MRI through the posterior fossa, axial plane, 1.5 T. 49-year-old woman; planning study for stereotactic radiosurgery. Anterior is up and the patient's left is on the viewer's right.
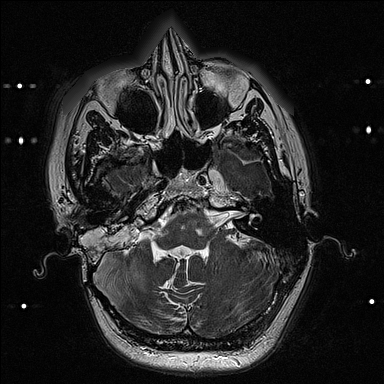
High-resolution T2-weighted image, slice 16/40 from the bottom; slice spacing 1.5 mm.
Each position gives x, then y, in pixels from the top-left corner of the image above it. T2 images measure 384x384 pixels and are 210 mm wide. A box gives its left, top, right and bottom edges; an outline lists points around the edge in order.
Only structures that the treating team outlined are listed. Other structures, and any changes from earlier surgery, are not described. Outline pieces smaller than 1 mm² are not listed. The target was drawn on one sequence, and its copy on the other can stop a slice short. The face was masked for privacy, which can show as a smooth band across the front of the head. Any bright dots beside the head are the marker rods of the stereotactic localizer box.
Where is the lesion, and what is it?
Right vestibular schwannoma: outline (162 224), (161 228), (155 230), (152 228), (150 229), (149 227), (156 220), (159 220). It measures 7.3 x 5.7 mm on this slice (longest diameter and the width at right angles to it). Compared with the bright fluid it appears gray.
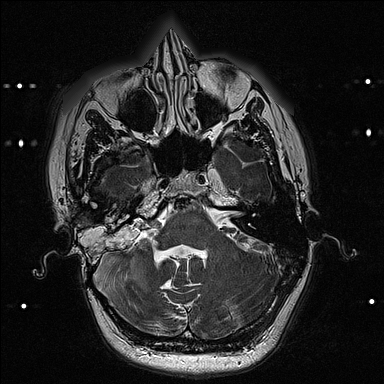
Slice 17 of 40, high-resolution T2-weighted.
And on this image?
Tumor: outline (160 221), (162 223), (162 228), (160 230), (151 229), (151 232), (154 233), (155 236), (153 238), (149 237), (147 232), (147 228), (143 224), (144 221), (155 219). It measures 11 x 10 mm on this slice (longest diameter and the width at right angles to it).
These levels pass through the lower part of the tumor, which is 18 mm tall in all.